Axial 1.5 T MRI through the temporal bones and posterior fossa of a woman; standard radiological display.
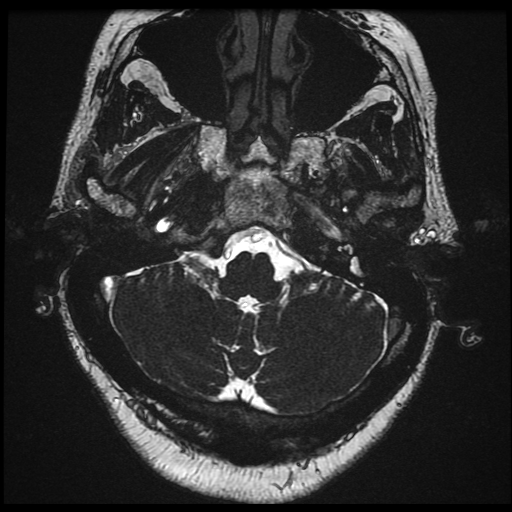
Heavily T2-weighted 3D FIESTA image, slice 28/64 from the bottom; slice spacing 0.5 mm.
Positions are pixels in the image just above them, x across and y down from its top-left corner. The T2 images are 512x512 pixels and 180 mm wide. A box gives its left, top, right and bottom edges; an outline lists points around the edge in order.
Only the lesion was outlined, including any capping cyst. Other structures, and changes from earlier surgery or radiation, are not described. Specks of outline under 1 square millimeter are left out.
Acoustic neuroma (vestibular schwannoma) on the left, box left=336, top=255, right=349, bottom=262. On this slice it is 4.7 mm along its longest axis and 3 mm across. This is the lowest slice with a tumor outline.
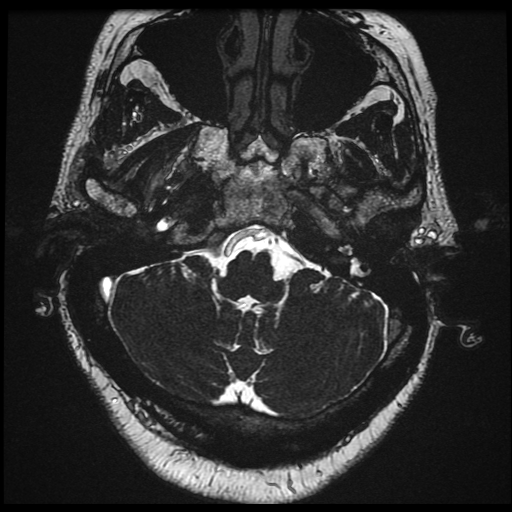
1 mm higher: slice 30/64.
The tumor on this image: box left=330, top=257, right=349, bottom=265. On this slice it is 7 mm along its longest axis and 3.8 mm across.
These levels pass through the lower part of the tumor, which is 4.5 mm tall in all.